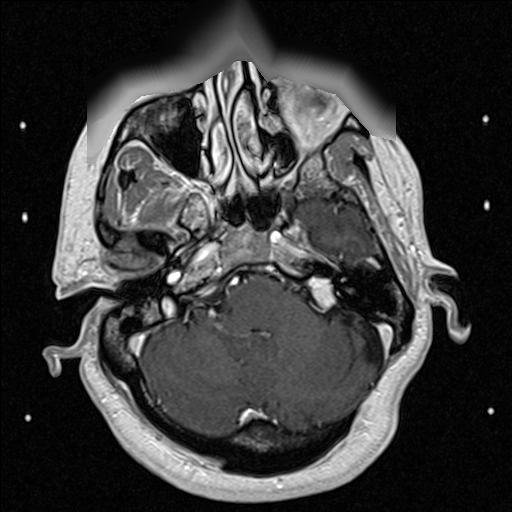
Axial MRI of the head at 1.5 T in a 62-year-old woman, acquired for Gamma Knife radiosurgery planning. The patient's right is on the left of the image.
Contrast-enhanced T1-weighted image, slice 39/120 from the bottom; slice spacing 1.5 mm.
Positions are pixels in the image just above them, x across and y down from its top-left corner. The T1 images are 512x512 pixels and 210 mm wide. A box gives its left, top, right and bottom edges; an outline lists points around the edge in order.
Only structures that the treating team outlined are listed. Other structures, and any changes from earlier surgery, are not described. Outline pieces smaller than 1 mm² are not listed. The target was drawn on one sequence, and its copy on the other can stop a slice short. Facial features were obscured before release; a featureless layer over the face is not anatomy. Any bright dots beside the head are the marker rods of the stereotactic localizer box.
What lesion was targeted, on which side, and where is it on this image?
Vestibular schwannoma on the left, outline (309 281), (312 278), (315 278), (329 280), (332 288), (332 293), (335 300), (335 303), (326 309), (322 307), (314 297), (308 285). It measures 14 x 10 mm on this slice (longest diameter and the width at right angles to it). The lesion enhances fairly homogeneously.
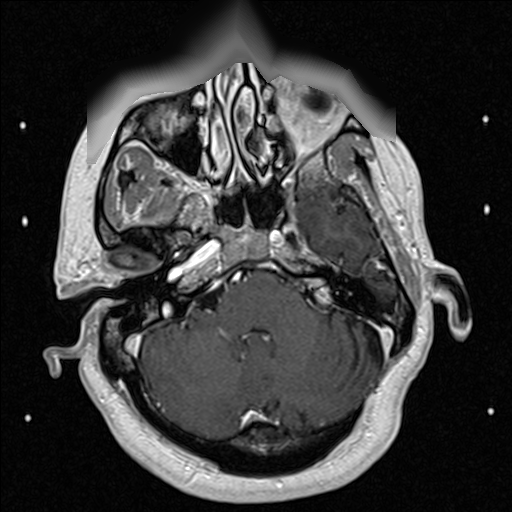
Next slice up, contrast-enhanced T1-weighted (40 of 120).
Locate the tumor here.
Tumor: outline (330 304), (322 304), (318 301), (315 294), (309 286), (308 283), (310 280), (320 279), (327 283), (332 297). It measures 13 x 7.5 mm on this slice (longest diameter and the width at right angles to it). The enhancement is patchy, and part of the lesion stays darker.
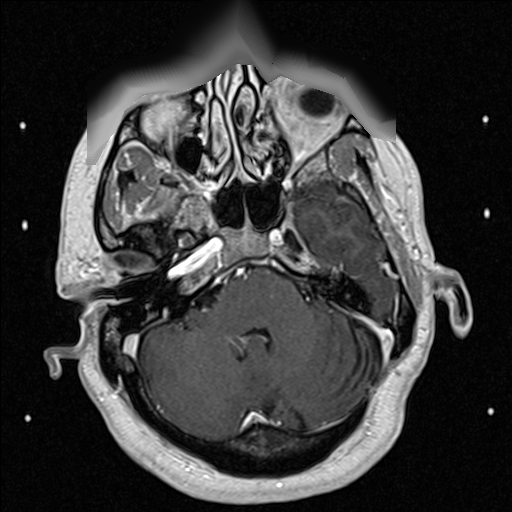
Next slice up, contrast-enhanced T1-weighted (41 of 120).
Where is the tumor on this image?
Tumor: box {"x1": 318, "y1": 286, "x2": 324, "y2": 292}. It measures 3.2 x 2.2 mm on this slice (longest diameter and the width at right angles to it). The tumor's outline ends on this slice.
Left vestibular schwannoma, 14 x 10 mm at its widest on T1, 12 mm craniocaudally; volume 0.75 cm³.